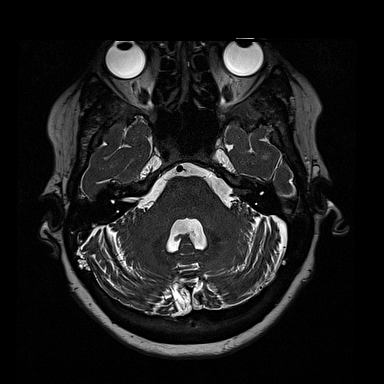
Routine MRI of the internal auditory meatuses and cerebellopontine angles, axial plane, 3 T, woman. The patient's left is on the viewer's right.
High-resolution T2-weighted (SPACE), slice 34 of 60 (counted upward, 0.5 mm apart).
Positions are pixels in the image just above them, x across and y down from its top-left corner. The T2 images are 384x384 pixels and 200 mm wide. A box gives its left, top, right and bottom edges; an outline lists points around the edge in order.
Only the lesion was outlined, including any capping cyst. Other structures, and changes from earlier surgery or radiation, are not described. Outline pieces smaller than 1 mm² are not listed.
Left acoustic neuroma (vestibular schwannoma): outline (232, 196), (235, 197), (235, 196), (248, 195), (252, 191), (250, 191), (249, 189), (234, 188), (234, 194), (232, 194). On this slice it is 11 mm along its longest axis and 5.2 mm across. It is darker than the cerebrospinal fluid.
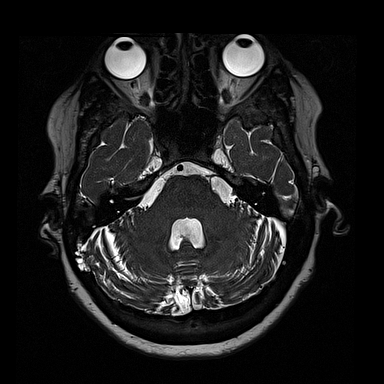
Slice 36 of 60, 1 mm higher.
Tumor: box [233, 189, 239, 195]. On this slice it is 4 mm along its longest axis and 3 mm across. This slice clips the upper edge of the tumor.
These levels pass through the upper part of a left acoustic neuroma (vestibular schwannoma) that spans 6 mm from bottom to top.